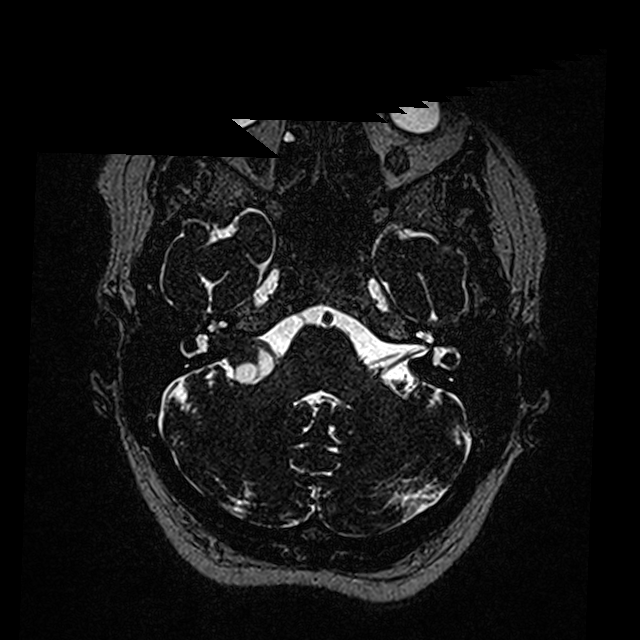
Axial 1.5 T MRI through the temporal bones and posterior fossa of a woman; standard radiological display. The slices are somewhat oblique; heights and depths follow the stack.
High-resolution T2-weighted (SPACE), slice 32 of 72 (counted upward, 0.6 mm apart).
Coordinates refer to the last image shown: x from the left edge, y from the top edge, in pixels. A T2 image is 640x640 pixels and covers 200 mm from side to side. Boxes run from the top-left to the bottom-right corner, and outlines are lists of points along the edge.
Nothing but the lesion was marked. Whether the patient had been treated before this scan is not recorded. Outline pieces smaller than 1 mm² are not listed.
Vestibular schwannoma on the right, outline (219,336), (218,343), (227,354), (233,377), (240,385), (252,386), (262,382), (275,369), (277,365), (275,354), (265,342), (255,341), (249,336), (241,334). It measures 20 x 16 mm on this slice (longest diameter and the width at right angles to it).
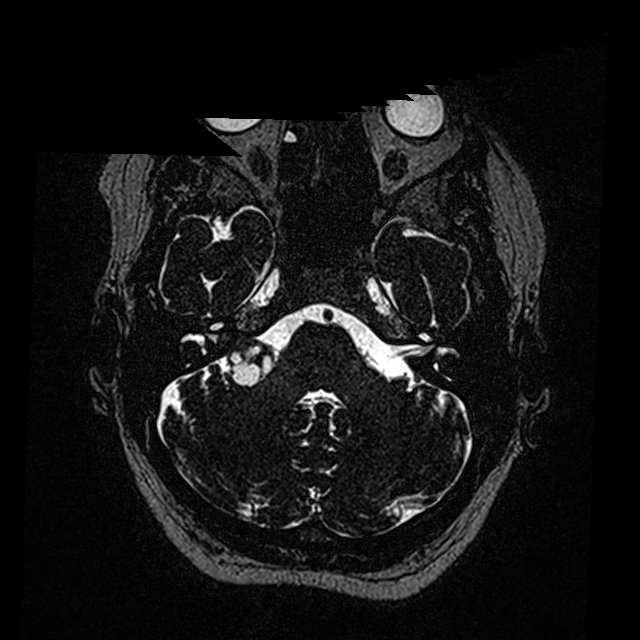
Slice 34 of 72, 1.2 mm higher.
Schwannoma, outline (218,337), (219,344), (229,353), (230,378), (237,387), (245,390), (253,389), (267,380), (272,374), (275,360), (272,352), (265,344), (253,338), (231,334), (221,334). It measures 20 x 16 mm on this slice (longest diameter and the width at right angles to it).
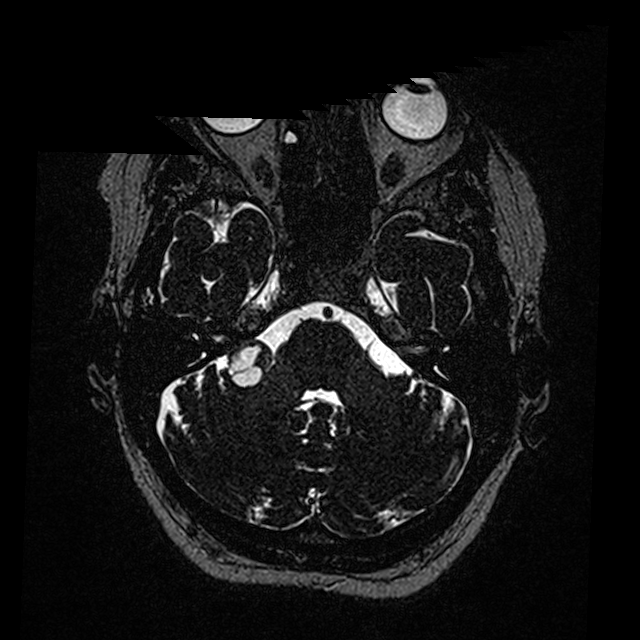
Slice 36 of 72, 1.2 mm higher.
Schwannoma, outline (268,344), (260,339), (254,339), (239,345), (231,352), (226,363), (226,378), (231,385), (238,388), (252,388), (259,384), (272,359), (272,351). It measures 17 x 13 mm on this slice (longest diameter and the width at right angles to it).
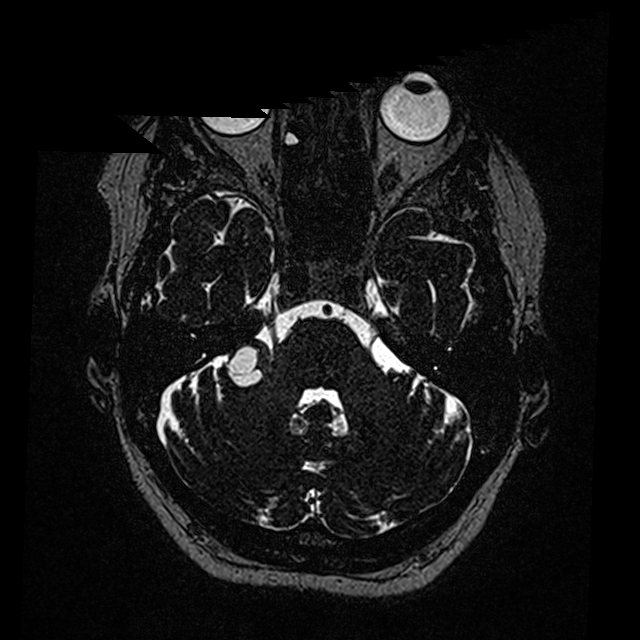
Slice 38 of 72, 1.2 mm higher.
Schwannoma, outline (263,341), (253,339), (244,342), (229,355), (226,361), (226,372), (229,379), (239,387), (252,387), (262,382), (268,376), (271,354), (268,346). It measures 16 x 14 mm on this slice (longest diameter and the width at right angles to it).
These levels pass through the middle part of the tumor, which is 17 mm tall in all.